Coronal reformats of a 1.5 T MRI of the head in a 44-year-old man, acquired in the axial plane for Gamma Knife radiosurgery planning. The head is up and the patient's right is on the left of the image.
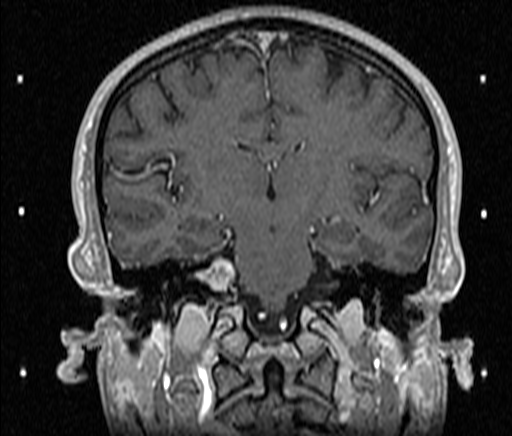
Contrast-enhanced T1-weighted 3D gradient-echo, coronal plane 1 of 3, front to back.
FINDINGS:
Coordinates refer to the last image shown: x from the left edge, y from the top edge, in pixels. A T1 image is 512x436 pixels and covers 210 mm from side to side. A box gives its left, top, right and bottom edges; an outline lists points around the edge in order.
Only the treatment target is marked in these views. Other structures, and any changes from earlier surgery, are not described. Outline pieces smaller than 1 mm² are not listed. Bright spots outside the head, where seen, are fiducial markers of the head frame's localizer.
Vestibular schwannoma on the right, box x1=195, y1=259, x2=235, y2=291. It measures 16 mm from side to side and 13 mm from top to bottom in this plane. The lesion enhances.
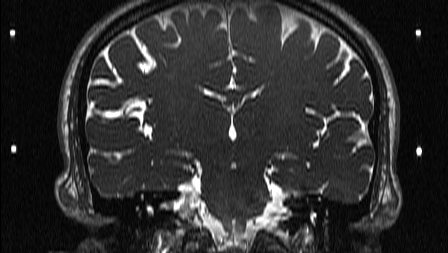
Heavily T2-weighted 3D CISS, same coronal plane.
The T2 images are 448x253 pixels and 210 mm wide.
Tumor: box x1=166, y1=191, x2=201, y2=219. It measures 16 mm from side to side and 13 mm from top to bottom in this plane.
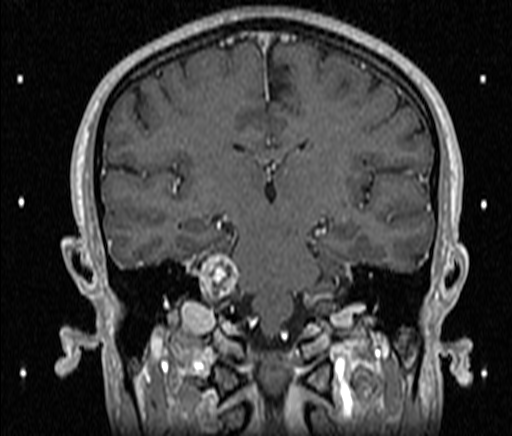
Contrast-enhanced T1-weighted 3D gradient-echo, coronal plane 2 of 3, front to back.
Tumor: box x1=200, y1=254, x2=238, y2=298. It measures 16 mm from side to side and 18 mm from top to bottom in this plane. Enhancement is heterogeneous, with some poorly enhancing parts.
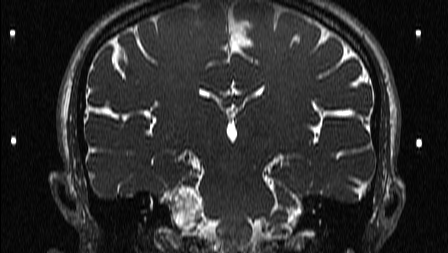
Heavily T2-weighted 3D CISS, same coronal plane.
Tumor: box x1=170, y1=187, x2=204, y2=225. It measures 16 mm from side to side and 18 mm from top to bottom in this plane.
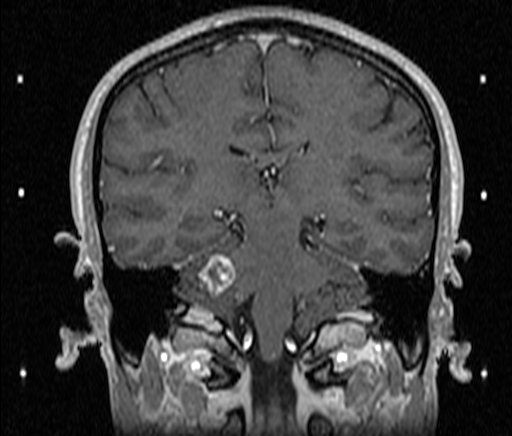
Contrast-enhanced T1-weighted 3D gradient-echo, coronal plane 3 of 3, front to back.
Tumor: box x1=201, y1=255, x2=236, y2=294. It measures 14 mm from side to side and 16 mm from top to bottom in this plane. Enhancement is heterogeneous, with some poorly enhancing parts.
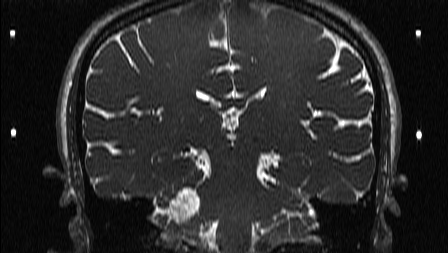
Heavily T2-weighted 3D CISS, same coronal plane.
Tumor: box x1=171, y1=187, x2=202, y2=222. It measures 15 mm from side to side and 16 mm from top to bottom in this plane.
Impression:
Overall extent on T1: 18 mm transverse, 16 mm anteroposterior, 20 mm craniocaudal. Volume 2.2 cm³.